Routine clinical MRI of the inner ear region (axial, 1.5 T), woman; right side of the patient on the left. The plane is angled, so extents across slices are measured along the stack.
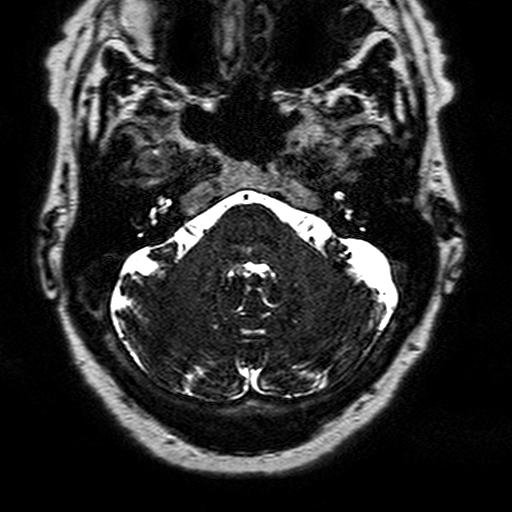
High-resolution T2-weighted (DRIVE), slice 41 of 85 (counted upward, 0.6 mm apart).
Findings:
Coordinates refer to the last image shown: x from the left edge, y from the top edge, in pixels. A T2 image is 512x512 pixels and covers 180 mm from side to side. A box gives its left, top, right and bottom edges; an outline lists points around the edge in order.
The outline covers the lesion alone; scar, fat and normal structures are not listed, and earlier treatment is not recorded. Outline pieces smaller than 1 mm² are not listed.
Vestibular schwannoma on the left, box left=326, top=204, right=337, bottom=217. Longest in-plane diameter 5.5 mm, perpendicular width 3.2 mm. This is the lowest slice with a tumor outline.
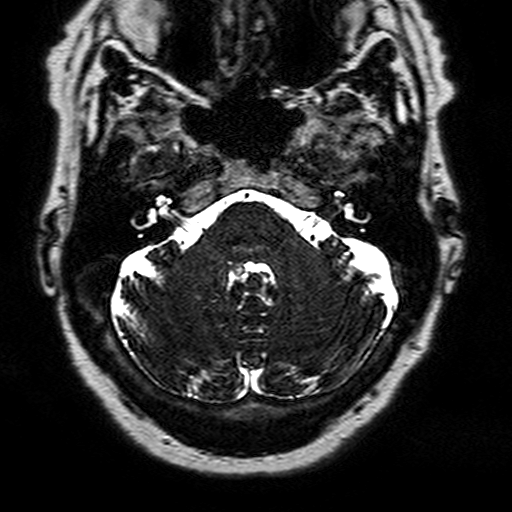
Slice 43 of 85, 1.2 mm higher.
Tumor: box left=319, top=204, right=339, bottom=220. Longest in-plane diameter 7.7 mm, perpendicular width 5 mm.
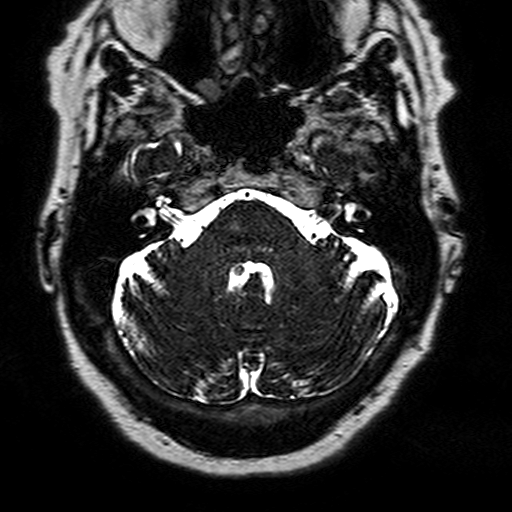
Slice 45 of 85, 1.2 mm higher.
Tumor: box left=317, top=204, right=337, bottom=221. Longest in-plane diameter 7.4 mm, perpendicular width 6.2 mm. Its signal is lower than that of CSF on this sequence.
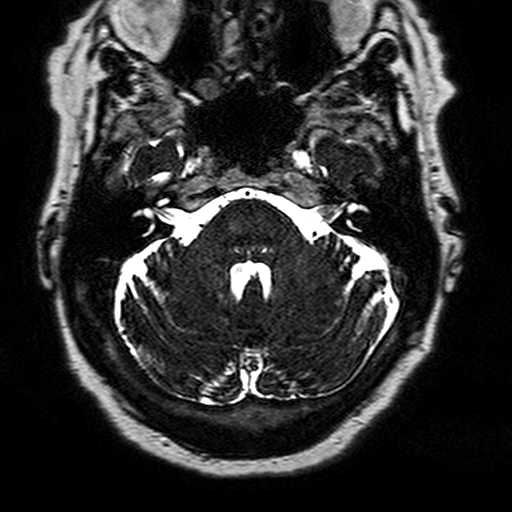
Slice 47 of 85, 1.2 mm higher.
Tumor: box left=322, top=205, right=335, bottom=219. Longest in-plane diameter 5.3 mm, perpendicular width 5.3 mm. This slice clips the upper edge of the tumor.
IMPRESSION:
These levels pass through most of a left vestibular schwannoma that spans 4.2 mm from bottom to top.